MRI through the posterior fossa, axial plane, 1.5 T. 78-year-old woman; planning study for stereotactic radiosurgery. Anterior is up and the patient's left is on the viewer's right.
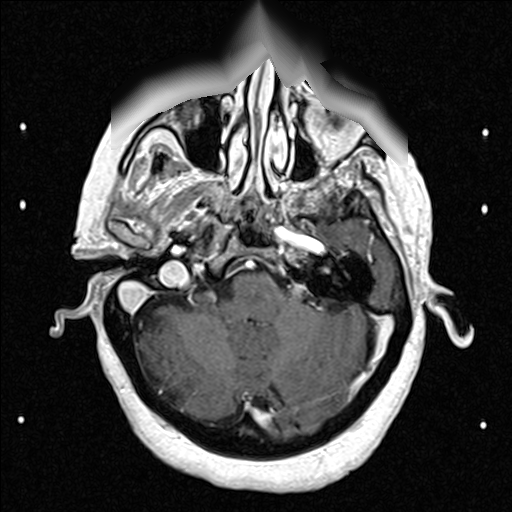
Contrast-enhanced T1-weighted 3D gradient-echo, slice 36 of 120 (counted upward, 1.5 mm apart).
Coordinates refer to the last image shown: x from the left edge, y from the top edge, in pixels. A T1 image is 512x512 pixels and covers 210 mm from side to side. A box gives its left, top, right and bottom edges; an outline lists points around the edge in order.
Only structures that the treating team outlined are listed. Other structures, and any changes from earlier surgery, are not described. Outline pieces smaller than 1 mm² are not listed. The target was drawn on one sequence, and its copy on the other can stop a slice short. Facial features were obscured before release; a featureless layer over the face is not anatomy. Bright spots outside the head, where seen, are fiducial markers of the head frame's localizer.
Left vestibular schwannoma (acoustic neuroma): 2 parts, outline (x=303, y=288), (x=305, y=293), (x=303, y=298), (x=296, y=302), (x=288, y=298), (x=287, y=293), (x=290, y=288), (x=294, y=286), (x=298, y=286); box x1=323, y1=268, x2=329, y2=273. The tumor's outline begins on this slice and continues upward.
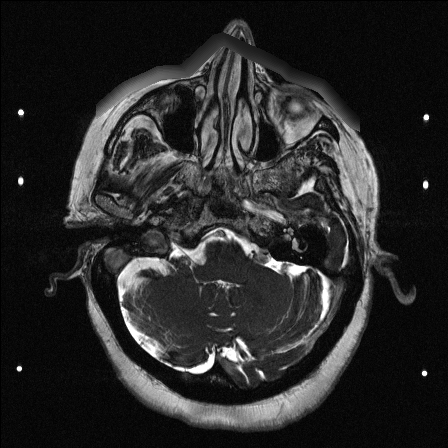
The matching heavily T2-weighted 3D CISS slice (27 of 80).
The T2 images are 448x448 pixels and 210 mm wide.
Schwannoma, 2 parts, outline (x=268, y=253), (x=268, y=259), (x=266, y=263), (x=261, y=265), (x=254, y=262), (x=253, y=256), (x=255, y=252), (x=259, y=250); box x1=284, y1=237, x2=289, y2=241. Compared with the bright fluid it appears gray.
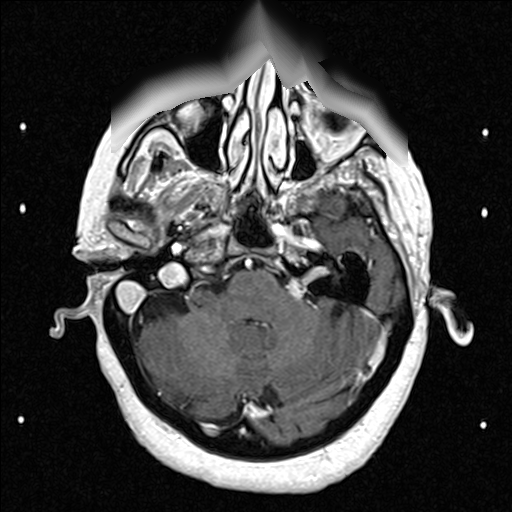
Slice 37 of 120, contrast-enhanced T1-weighted 3D gradient-echo.
Schwannoma, outline (x=288, y=296), (x=288, y=285), (x=291, y=280), (x=299, y=280), (x=311, y=270), (x=318, y=266), (x=326, y=267), (x=329, y=272), (x=329, y=274), (x=318, y=277), (x=309, y=283), (x=306, y=286), (x=307, y=288), (x=304, y=297), (x=299, y=300), (x=293, y=299). It measures 20 x 8.9 mm on this slice (longest diameter and the width at right angles to it). It enhances and is brighter than brain.
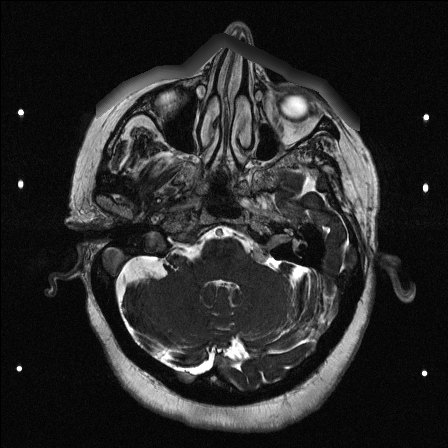
The matching heavily T2-weighted 3D CISS slice (28 of 80).
Schwannoma, outline (x=289, y=239), (x=289, y=241), (x=280, y=243), (x=269, y=251), (x=269, y=256), (x=267, y=261), (x=262, y=264), (x=258, y=263), (x=253, y=260), (x=254, y=251), (x=256, y=246), (x=262, y=246), (x=272, y=238), (x=279, y=234), (x=287, y=236). It measures 20 x 8.8 mm on this slice (longest diameter and the width at right angles to it).
Left vestibular schwannoma (acoustic neuroma), 21 x 6.5 mm at its widest on T1, 9 mm craniocaudally; volume 0.59 cm³.